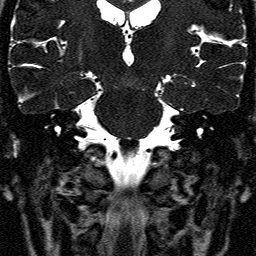
Routine clinical MRI of the inner ear region (coronal, 1 T), woman; right side of the patient on the left. The plane is angled, so extents across slices are measured along the stack.
Thin-slice T2-weighted, slice 17 of 30 (counted from the front, 0.8 mm apart).
FINDINGS:
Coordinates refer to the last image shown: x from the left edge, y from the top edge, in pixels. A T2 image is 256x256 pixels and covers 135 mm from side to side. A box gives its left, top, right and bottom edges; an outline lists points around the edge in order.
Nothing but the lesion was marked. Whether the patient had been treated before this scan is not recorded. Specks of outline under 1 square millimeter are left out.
Acoustic neuroma (vestibular schwannoma) on the left, box left=173, top=124, right=188, bottom=133. It measures 8.1 x 4.4 mm on this slice (longest diameter and the width at right angles to it).
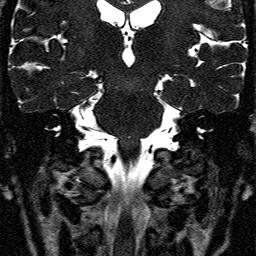
1.5 mm further back: slice 19/30.
Tumor: box left=178, top=127, right=185, bottom=128. It measures 3.7 x 0.9 mm on this slice (longest diameter and the width at right angles to it). This slice clips the back edge of the tumor.
Impression:
These levels pass through the back part of a left acoustic neuroma (vestibular schwannoma) that spans 8.2 mm from front to back.